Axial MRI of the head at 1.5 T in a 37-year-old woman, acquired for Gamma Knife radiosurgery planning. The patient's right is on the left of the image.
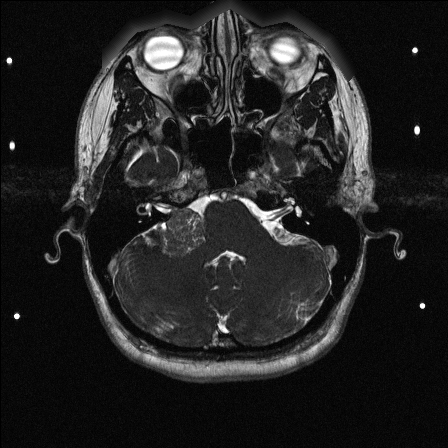
Slice 26 of 80, thin-slice T2-weighted CISS (1.5 mm spacing, numbered from below).
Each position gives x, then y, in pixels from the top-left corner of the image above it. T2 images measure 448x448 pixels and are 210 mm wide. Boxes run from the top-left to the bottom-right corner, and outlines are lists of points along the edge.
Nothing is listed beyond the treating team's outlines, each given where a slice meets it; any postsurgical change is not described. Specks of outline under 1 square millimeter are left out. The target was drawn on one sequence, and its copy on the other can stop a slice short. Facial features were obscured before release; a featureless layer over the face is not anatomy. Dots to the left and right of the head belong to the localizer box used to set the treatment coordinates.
On the patient's right side there is an acoustic neuroma (vestibular schwannoma): outline (x=198, y=214), (x=203, y=221), (x=205, y=231), (x=205, y=239), (x=202, y=244), (x=185, y=254), (x=174, y=255), (x=168, y=252), (x=164, y=245), (x=163, y=232), (x=167, y=227), (x=167, y=222), (x=172, y=218), (x=171, y=209), (x=173, y=208), (x=190, y=209). On this slice it is 23 mm along its longest axis and 20 mm across. Its signal is lower than that of CSF on this sequence.
Right cochlea: box x1=154, y1=196, x2=160, y2=200.
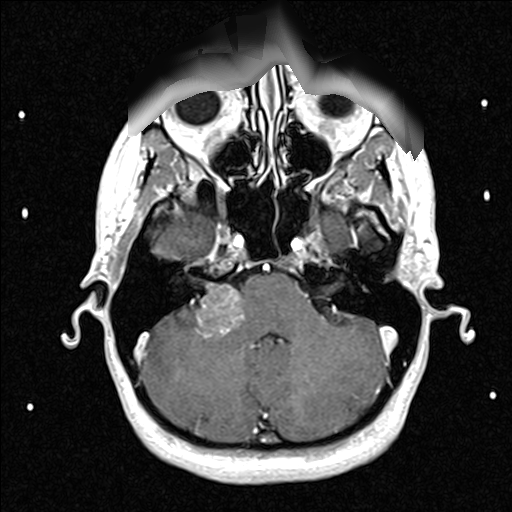
Nearly the same level, contrast-enhanced T1-weighted 3D gradient-echo, slice 41/120.
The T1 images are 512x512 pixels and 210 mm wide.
The tumor on this image: outline (x=210, y=337), (x=203, y=333), (x=199, y=327), (x=197, y=314), (x=198, y=309), (x=201, y=305), (x=201, y=299), (x=208, y=294), (x=206, y=285), (x=208, y=283), (x=230, y=285), (x=242, y=298), (x=244, y=320), (x=240, y=327), (x=230, y=332). On this slice it is 23 mm along its longest axis and 20 mm across. The lesion enhances fairly homogeneously.
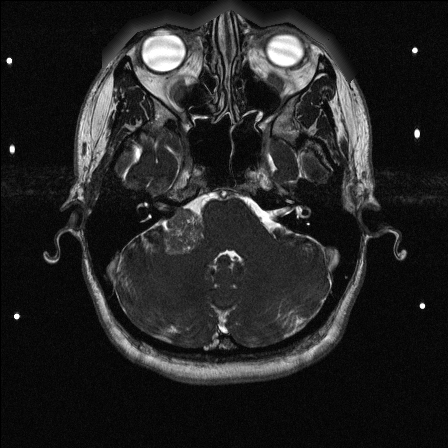
Thin-slice T2-weighted CISS, one slice higher (27/80).
The tumor on this image: outline (x=197, y=217), (x=203, y=228), (x=203, y=240), (x=187, y=252), (x=180, y=254), (x=173, y=252), (x=165, y=242), (x=168, y=231), (x=167, y=226), (x=168, y=222), (x=176, y=215), (x=178, y=210), (x=184, y=210). On this slice it is 21 mm along its longest axis and 18 mm across. Its signal is lower than that of CSF on this sequence.
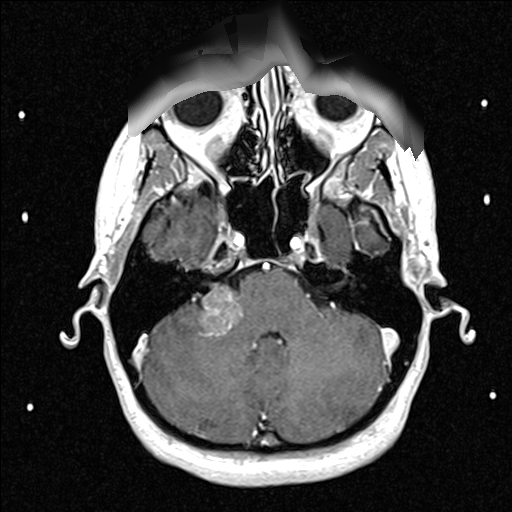
Nearly the same level, contrast-enhanced T1-weighted 3D gradient-echo, slice 42/120.
The tumor on this image: outline (x=218, y=336), (x=210, y=334), (x=199, y=321), (x=204, y=310), (x=203, y=298), (x=212, y=290), (x=215, y=286), (x=223, y=286), (x=235, y=293), (x=243, y=313), (x=243, y=318), (x=238, y=324), (x=226, y=333). On this slice it is 21 mm along its longest axis and 18 mm across. It enhances strongly and fairly evenly.
These levels pass through the upper part of a right acoustic neuroma (vestibular schwannoma) that spans 24 mm from bottom to top.
At their closest over all slices, the outlines of the tumor and the cochlea are 6.6 mm apart.